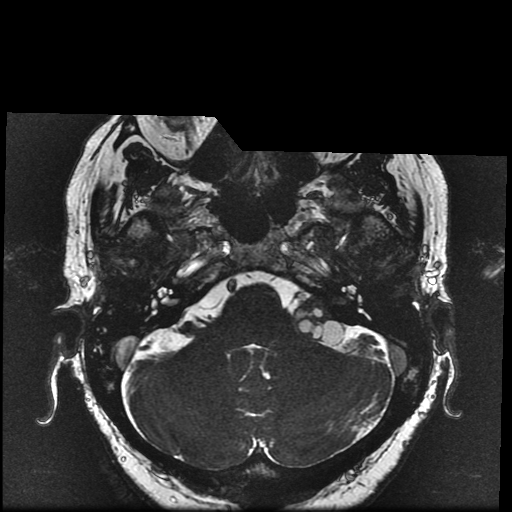
Axial 1.5 T MRI through the temporal bones and posterior fossa of a female patient; standard radiological display.
High-resolution T2-weighted (FIESTA), slice 23 of 64 (counted upward, 0.5 mm apart).
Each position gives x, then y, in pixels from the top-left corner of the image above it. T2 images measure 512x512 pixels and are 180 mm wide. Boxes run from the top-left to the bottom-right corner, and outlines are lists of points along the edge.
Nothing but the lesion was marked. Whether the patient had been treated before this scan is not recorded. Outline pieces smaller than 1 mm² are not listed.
Left vestibular schwannoma (acoustic neuroma): outline (295 294), (295 299), (299 299), (300 304), (294 309), (293 321), (294 329), (299 336), (308 342), (339 345), (343 342), (345 328), (341 322), (334 319), (327 306), (345 306), (344 298), (324 299), (308 292). Longest in-plane diameter 24 mm, perpendicular width 21 mm.
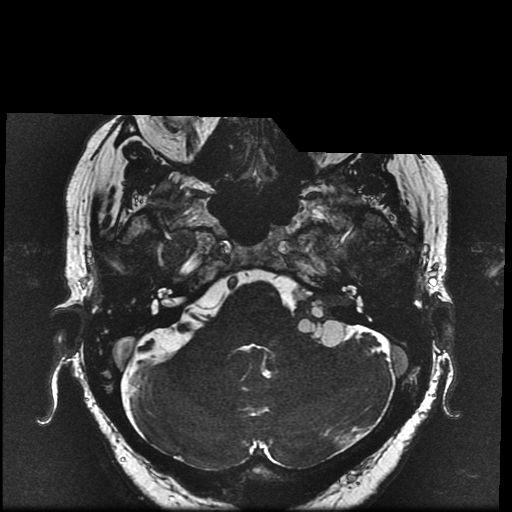
Slice 25 of 64.
Schwannoma, outline (295 288), (293 292), (293 299), (296 300), (294 316), (298 334), (328 348), (337 348), (344 341), (344 327), (333 318), (332 310), (335 307), (354 308), (354 303), (344 295), (329 296), (314 293), (308 288). Longest in-plane diameter 26 mm, perpendicular width 22 mm.
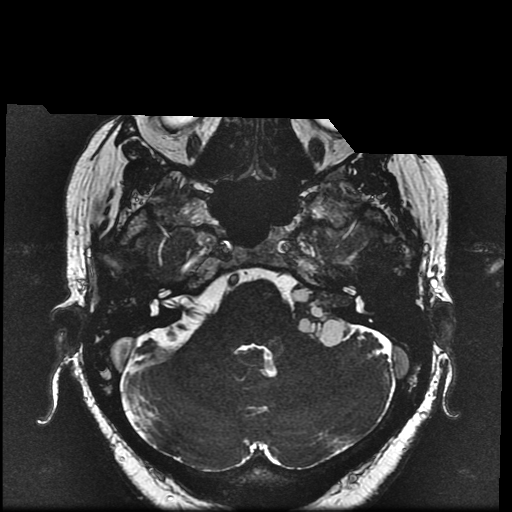
Slice 27 of 64.
Schwannoma, outline (295 285), (292 290), (292 298), (295 300), (293 320), (297 324), (298 331), (326 347), (335 347), (344 342), (353 330), (353 326), (341 319), (334 309), (351 306), (354 298), (329 291), (315 292), (305 285). Longest in-plane diameter 26 mm, perpendicular width 22 mm.
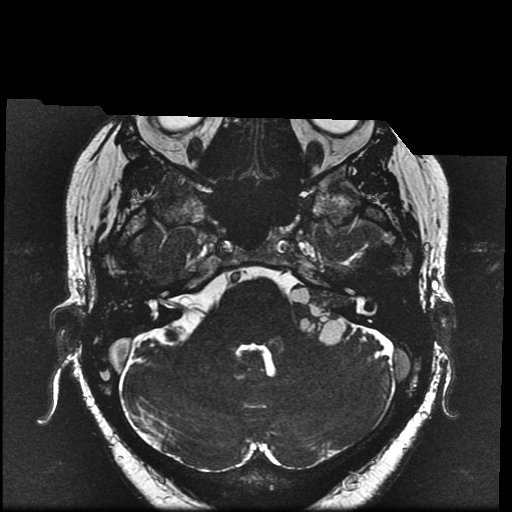
Slice 29 of 64.
Schwannoma, outline (296 285), (289 295), (289 308), (299 333), (319 347), (334 347), (346 341), (353 333), (354 326), (336 312), (336 308), (350 303), (350 296), (307 285). Longest in-plane diameter 26 mm, perpendicular width 21 mm.
These levels pass through the middle part of a left vestibular schwannoma (acoustic neuroma) that spans 23 mm from bottom to top.